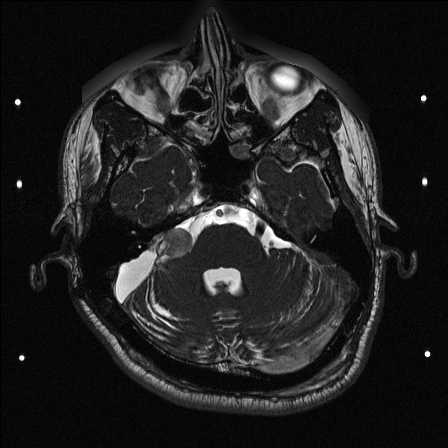
Axial MRI of the head at 1.5 T in a 37-year-old man, acquired for Gamma Knife radiosurgery planning. The patient's right is on the left of the image.
Heavily T2-weighted 3D CISS, slice 35 of 80 (counted upward, 1.5 mm apart).
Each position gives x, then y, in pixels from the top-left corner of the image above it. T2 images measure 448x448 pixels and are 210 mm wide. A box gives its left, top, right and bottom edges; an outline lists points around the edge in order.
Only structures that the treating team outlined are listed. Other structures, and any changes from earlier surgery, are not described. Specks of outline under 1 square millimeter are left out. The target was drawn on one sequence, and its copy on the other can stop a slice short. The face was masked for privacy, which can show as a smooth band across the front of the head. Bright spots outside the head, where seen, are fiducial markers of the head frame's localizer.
On the patient's right side there is a vestibular schwannoma: box {"left": 164, "top": 228, "right": 192, "bottom": 258}. Longest in-plane diameter 14 mm, perpendicular width 14 mm. Compared with the bright fluid it appears gray.
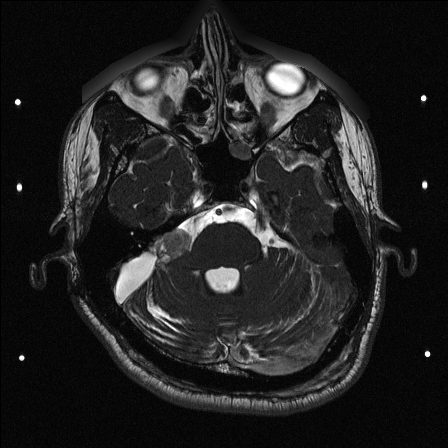
Next slice up, heavily T2-weighted 3D CISS (36 of 80).
The tumor on this image: box {"left": 162, "top": 228, "right": 191, "bottom": 258}. Longest in-plane diameter 14 mm, perpendicular width 12 mm.
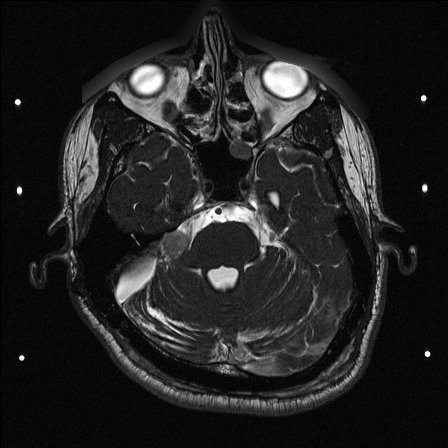
Next slice up, heavily T2-weighted 3D CISS (37 of 80).
The tumor on this image: box {"left": 162, "top": 230, "right": 188, "bottom": 257}. Longest in-plane diameter 13 mm, perpendicular width 11 mm.
These levels pass through the upper part of a right vestibular schwannoma that spans 20 mm from bottom to top.